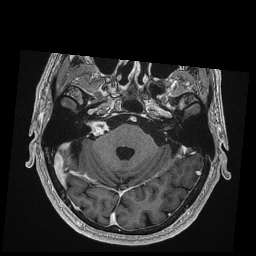
Axial MRI of the internal auditory canals at 1.5 T in a man, from routine clinical care. The patient's right is on the left of the image.
Post-gadolinium T1-weighted image, slice 35/116 from the bottom; slice spacing 1.5 mm.
Findings:
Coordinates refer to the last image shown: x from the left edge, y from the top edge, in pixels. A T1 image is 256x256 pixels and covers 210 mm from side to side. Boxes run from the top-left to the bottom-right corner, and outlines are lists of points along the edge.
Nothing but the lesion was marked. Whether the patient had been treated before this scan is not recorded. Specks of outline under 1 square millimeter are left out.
On the patient's right side there is a vestibular schwannoma (acoustic neuroma): box left=85, top=121, right=110, bottom=137. Longest in-plane diameter 22 mm, perpendicular width 14 mm. It enhances unevenly, with darker areas inside.
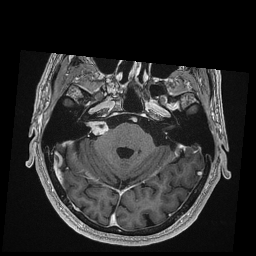
Slice 36 of 116, 1.5 mm higher.
Tumor: box left=85, top=121, right=109, bottom=136. Longest in-plane diameter 21 mm, perpendicular width 14 mm.
Impression:
Right vestibular schwannoma (acoustic neuroma), 22 x 14 mm at its widest on T1, 16 mm craniocaudally; volume 1.6 cm³.